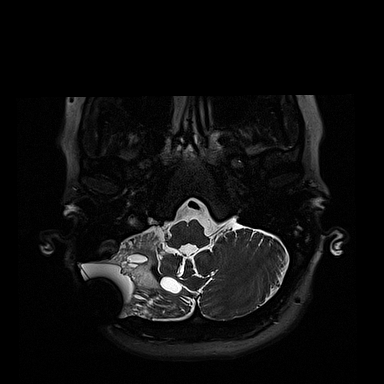
Routine clinical MRI of the inner ear region (axial, 3 T), woman; right side of the patient on the left.
High-resolution T2-weighted (SPACE) image, slice 12/60 from the bottom; slice spacing 0.5 mm.
FINDINGS:
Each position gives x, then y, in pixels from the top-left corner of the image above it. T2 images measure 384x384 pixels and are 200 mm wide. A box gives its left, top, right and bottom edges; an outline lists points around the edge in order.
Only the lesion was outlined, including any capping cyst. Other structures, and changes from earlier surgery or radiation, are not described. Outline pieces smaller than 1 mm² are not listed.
There is a right-sided vestibular schwannoma, box (x1=160 y1=223 x2=165 y2=227). It measures 3.2 x 2.3 mm on this slice (longest diameter and the width at right angles to it).
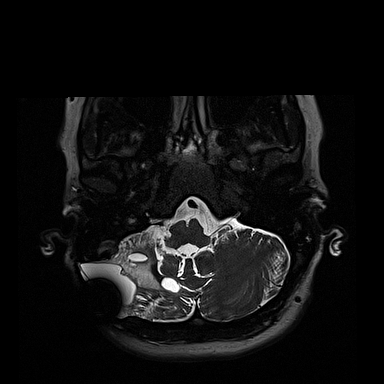
1 mm higher: slice 14/60.
Schwannoma, box (x1=155 y1=221 x2=164 y2=226). It measures 4.9 x 3.2 mm on this slice (longest diameter and the width at right angles to it).
Impression:
These levels pass through the lower part of a right vestibular schwannoma that spans 20 mm from bottom to top.